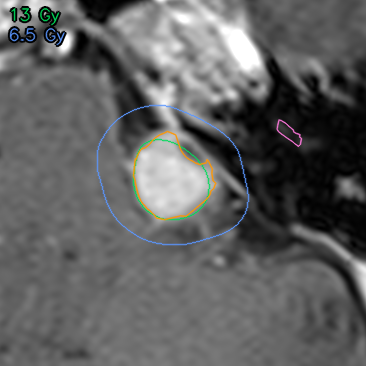
Gamma Knife treatment plan for a 55-year-old female patient, shown on enlarged axial MRI (50 mm across). The patient's right is on the left of the image.
T1-weighted with contrast, lower part of the target.
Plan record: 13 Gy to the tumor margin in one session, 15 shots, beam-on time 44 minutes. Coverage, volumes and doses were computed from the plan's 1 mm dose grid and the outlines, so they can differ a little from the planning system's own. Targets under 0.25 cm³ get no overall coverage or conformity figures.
The orange line is the outline of the target, a left vestibular schwannoma. The green line is the prescription isodose, 13 Gy, and the blue line is half of it, 6.5 Gy. Pink: the left cochlea. The prescription line covers about 93% of the target on this slice. On this slice the 6.5 Gy line does not reach the cochlea.
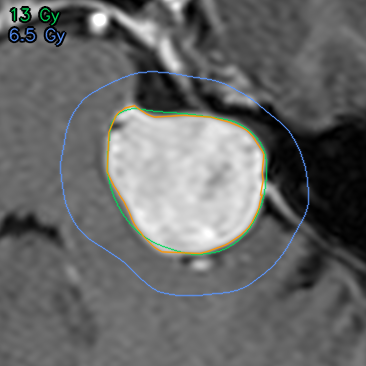
Level of the largest cross-section, T1-weighted with contrast.
Here practically all of the target lies within the prescription isodose.
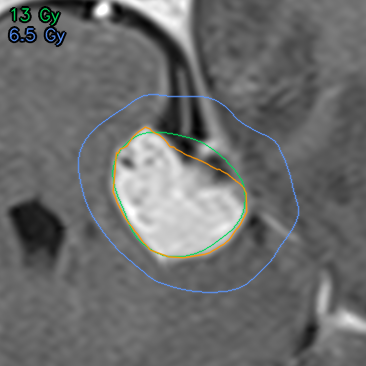
T1-weighted with contrast, upper part of the target.
The prescription line covers about 96% of the target on this slice.
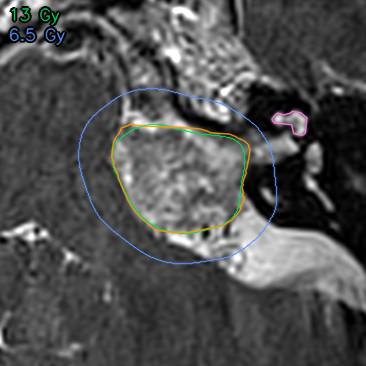
Thin-slice T2-weighted TSE, level of the cochlea.
The prescription line covers about 95% of the target on this slice. On this slice the 6.5 Gy line does not reach the cochlea.
The target volume is 4.8 cm³ and the prescription isodose volume is 5.0 cm³. Coverage is about 96% and selectivity about 0.93, for a Paddick conformity index of about 0.89. The gradient index is about 2.7. The maximum dose is about 27 Gy, so the prescription falls on the 49% isodose.
Over all its slices, the cochlea receives a mean dose of about 2.6 Gy and a maximum of about 4.3 Gy.